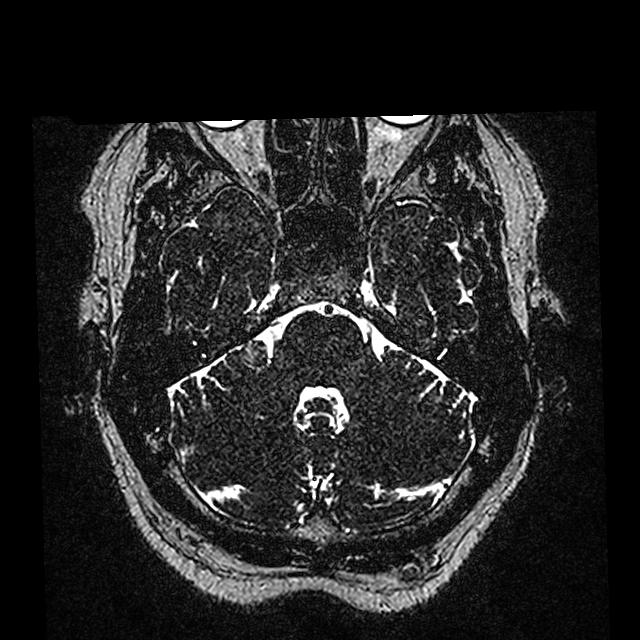
Routine clinical MRI of the inner ear region (axial, 1.5 T), man; right side of the patient on the left. The plane is angled, so extents across slices are measured along the stack.
High-resolution T2-weighted (SPACE) image, slice 45/72 from the bottom; slice spacing 0.6 mm.
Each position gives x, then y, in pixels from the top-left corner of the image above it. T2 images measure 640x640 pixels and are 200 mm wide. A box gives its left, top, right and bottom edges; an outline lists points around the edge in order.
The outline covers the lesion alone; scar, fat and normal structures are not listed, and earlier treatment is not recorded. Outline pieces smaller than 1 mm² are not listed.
There is a right-sided vestibular schwannoma, box (x1=244 y1=341 x2=268 y2=367). Longest in-plane diameter 9.5 mm, perpendicular width 8.6 mm. Its signal is lower than that of CSF on this sequence.
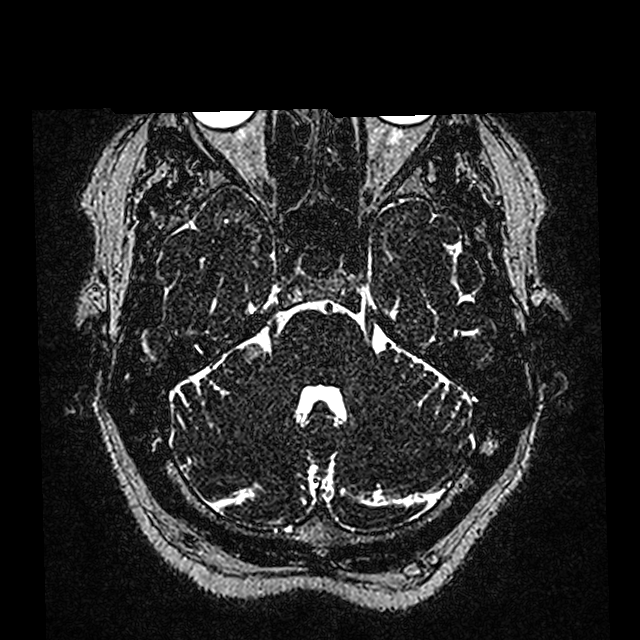
Slice 47 of 72, 1.2 mm higher.
Tumor: box (x1=245 y1=342 x2=267 y2=365). Longest in-plane diameter 8.4 mm, perpendicular width 7.5 mm. Its signal is lower than that of CSF on this sequence.
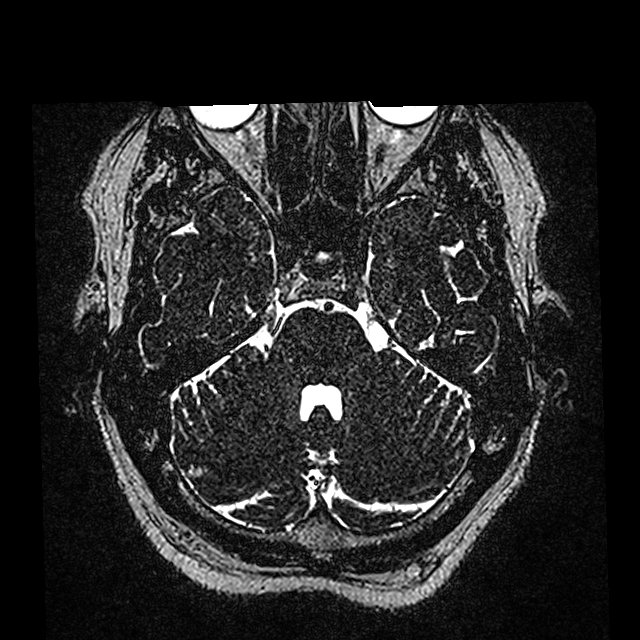
Slice 49 of 72, 1.2 mm higher.
Tumor: box (x1=243 y1=346 x2=264 y2=365). Longest in-plane diameter 8.4 mm, perpendicular width 5 mm. This is the highest slice with a tumor outline.
These levels pass through the upper part of a right vestibular schwannoma that spans 9.6 mm from bottom to top.